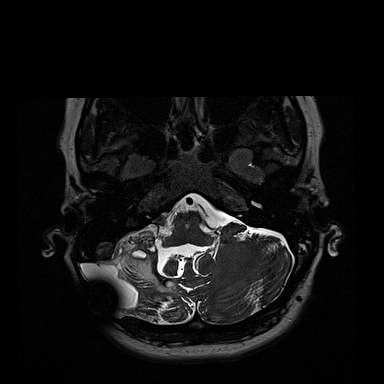
Routine MRI of the internal auditory meatuses and cerebellopontine angles, axial plane, 3 T, woman. The patient's left is on the viewer's right.
High-resolution T2-weighted (SPACE) image, slice 19/60 from the bottom; slice spacing 0.5 mm.
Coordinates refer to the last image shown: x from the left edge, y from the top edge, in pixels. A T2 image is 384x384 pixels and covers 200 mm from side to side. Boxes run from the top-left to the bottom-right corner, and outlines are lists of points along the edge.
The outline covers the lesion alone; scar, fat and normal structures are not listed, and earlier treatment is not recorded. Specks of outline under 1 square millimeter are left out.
There is a right-sided vestibular schwannoma (acoustic neuroma), box {"left": 156, "top": 215, "right": 165, "bottom": 226}. Longest in-plane diameter 6 mm, perpendicular width 5 mm.
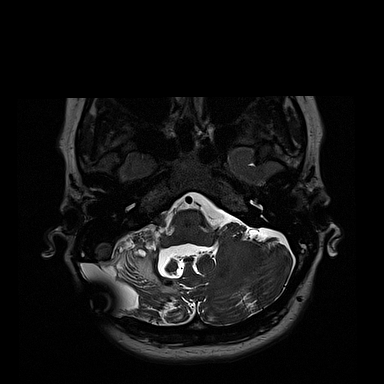
Slice 21 of 60, 1 mm higher.
Schwannoma, outline [159,214], [155,218], [156,225], [159,227], [166,227], [166,222], [165,222], [166,214]. Longest in-plane diameter 7.7 mm, perpendicular width 7.3 mm. Its signal is lower than that of CSF on this sequence.
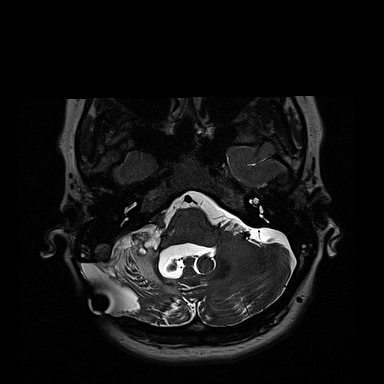
Slice 23 of 60, 1 mm higher.
Schwannoma, outline [150,219], [150,222], [157,223], [157,226], [159,228], [166,228], [166,224], [164,224], [164,214], [154,215], [154,217], [152,219]. Longest in-plane diameter 9.5 mm, perpendicular width 7.5 mm.
These levels pass through the lower part of the tumor, which is 20 mm tall in all.